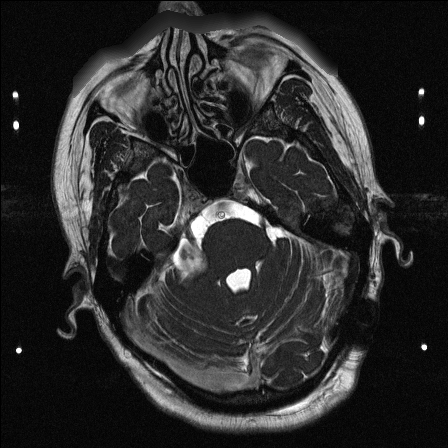
Axial MRI of the head at 1.5 T in a 66-year-old woman, acquired for Gamma Knife radiosurgery planning. The patient's right is on the left of the image.
Slice 25 of 80, heavily T2-weighted 3D CISS (1.5 mm spacing, numbered from below).
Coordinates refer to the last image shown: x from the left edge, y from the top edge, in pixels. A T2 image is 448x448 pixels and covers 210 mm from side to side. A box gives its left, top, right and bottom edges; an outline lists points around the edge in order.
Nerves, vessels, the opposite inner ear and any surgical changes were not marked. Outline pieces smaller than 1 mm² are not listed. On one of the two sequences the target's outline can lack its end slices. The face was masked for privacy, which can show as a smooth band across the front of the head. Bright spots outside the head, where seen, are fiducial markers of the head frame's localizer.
Vestibular schwannoma on the right, outline [192,243], [202,252], [204,257], [205,264], [203,270], [196,274], [194,277], [193,276], [188,282], [183,280], [181,276], [182,271], [180,260], [180,251], [183,246]. Longest in-plane diameter 18 mm, perpendicular width 12 mm.
This level passes through the upper part of the tumor, which is 21 mm tall in all.